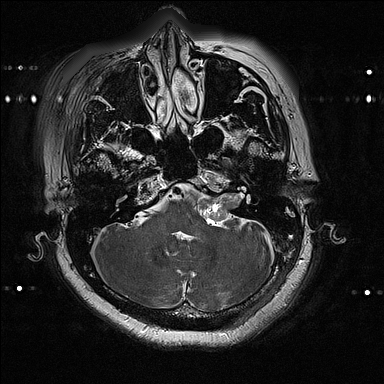
MRI through the posterior fossa, axial plane, 1.5 T. 58-year-old woman; planning study for stereotactic radiosurgery. Anterior is up and the patient's left is on the viewer's right.
Thin-slice T2-weighted TSE, slice 16 of 40 (counted upward, 1.5 mm apart).
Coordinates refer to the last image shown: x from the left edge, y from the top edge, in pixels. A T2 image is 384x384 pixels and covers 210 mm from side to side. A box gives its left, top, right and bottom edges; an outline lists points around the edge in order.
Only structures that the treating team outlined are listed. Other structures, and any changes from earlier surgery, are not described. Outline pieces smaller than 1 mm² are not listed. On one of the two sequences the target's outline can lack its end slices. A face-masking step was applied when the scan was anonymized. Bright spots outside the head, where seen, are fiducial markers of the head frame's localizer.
There is a left-sided vestibular schwannoma, outline (x=242, y=195), (x=242, y=199), (x=238, y=205), (x=234, y=208), (x=228, y=209), (x=229, y=212), (x=227, y=216), (x=222, y=221), (x=214, y=221), (x=205, y=219), (x=201, y=214), (x=198, y=202), (x=202, y=197), (x=211, y=195), (x=216, y=197), (x=226, y=193), (x=239, y=193). Longest in-plane diameter 25 mm, perpendicular width 16 mm.
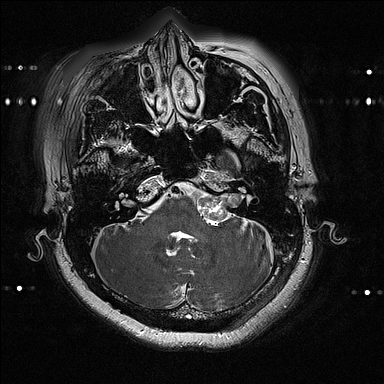
Thin-slice T2-weighted TSE, one slice higher (17/40).
Schwannoma, outline (x=243, y=197), (x=236, y=207), (x=226, y=206), (x=228, y=213), (x=226, y=217), (x=217, y=223), (x=206, y=220), (x=201, y=215), (x=197, y=208), (x=199, y=200), (x=205, y=195), (x=211, y=194), (x=216, y=196), (x=226, y=192), (x=234, y=192), (x=241, y=194). Longest in-plane diameter 26 mm, perpendicular width 16 mm.
These levels pass through the middle part of a left vestibular schwannoma that spans 21 mm from bottom to top.